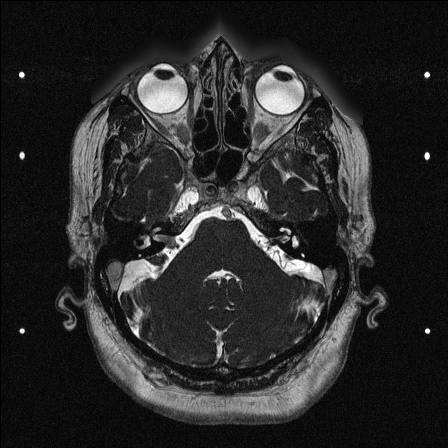
Axial MRI of the head at 1.5 T in a 70-year-old female patient, acquired for Gamma Knife radiosurgery planning. The patient's right is on the left of the image.
Slice 31 of 80, heavily T2-weighted 3D CISS (1 mm spacing, numbered from below).
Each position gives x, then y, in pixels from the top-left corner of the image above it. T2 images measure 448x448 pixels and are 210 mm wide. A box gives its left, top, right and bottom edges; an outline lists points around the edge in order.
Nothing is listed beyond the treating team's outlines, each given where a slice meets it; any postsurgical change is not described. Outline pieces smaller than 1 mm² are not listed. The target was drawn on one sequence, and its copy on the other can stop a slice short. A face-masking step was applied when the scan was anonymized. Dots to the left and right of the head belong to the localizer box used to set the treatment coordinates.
On the patient's right side there is a vestibular schwannoma: outline [175, 249], [172, 250], [166, 248], [165, 244], [157, 239], [159, 235], [171, 236], [175, 237]. Longest in-plane diameter 10 mm, perpendicular width 6.4 mm. Its signal is lower than that of CSF on this sequence.
This level passes through the lower part of a right vestibular schwannoma that spans 6 mm from bottom to top.